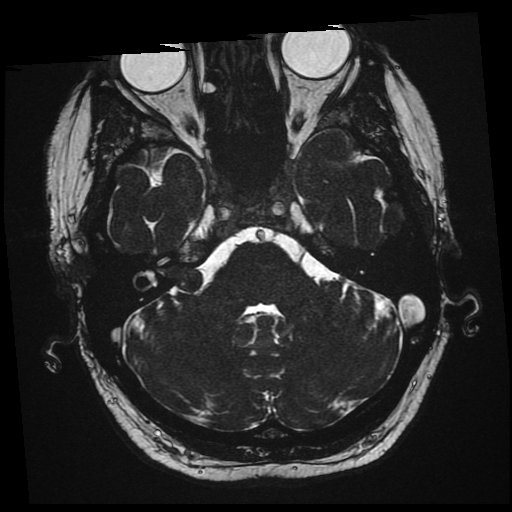
Axial MRI of the internal auditory canals at 1.5 T in a female patient, from routine clinical care. The patient's right is on the left of the image.
Slice 37 of 64, high-resolution T2-weighted (FIESTA) (0.5 mm spacing, numbered from below).
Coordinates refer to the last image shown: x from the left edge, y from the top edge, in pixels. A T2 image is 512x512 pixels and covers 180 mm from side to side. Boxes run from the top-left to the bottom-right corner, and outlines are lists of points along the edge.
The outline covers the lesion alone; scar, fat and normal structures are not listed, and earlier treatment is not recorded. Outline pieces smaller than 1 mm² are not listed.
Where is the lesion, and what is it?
There is a right-sided vestibular schwannoma, box left=165, top=267, right=202, bottom=292. Longest in-plane diameter 14 mm, perpendicular width 8.7 mm. Compared with the bright fluid it appears gray.
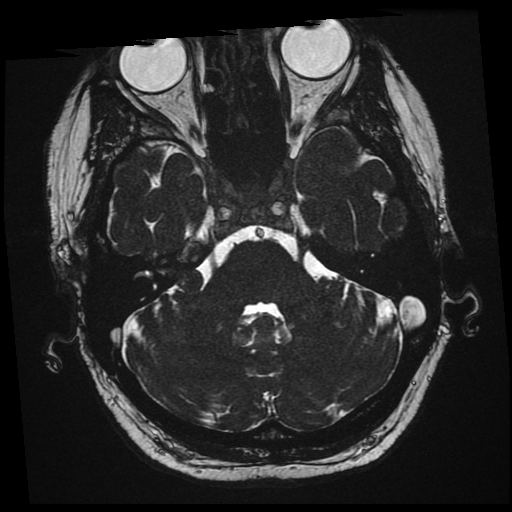
Slice 39 of 64, 1 mm higher.
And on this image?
Schwannoma, box left=165, top=269, right=203, bottom=294. Longest in-plane diameter 14 mm, perpendicular width 9.2 mm. Compared with the bright fluid it appears gray.
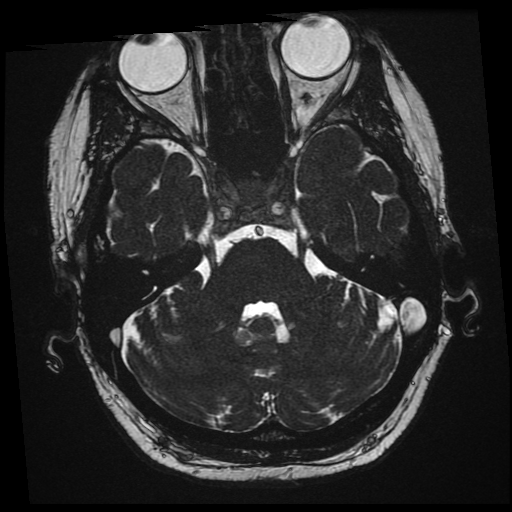
Slice 41 of 64, 1 mm higher.
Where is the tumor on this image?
Schwannoma, box left=180, top=271, right=202, bottom=296. Longest in-plane diameter 9.4 mm, perpendicular width 7.8 mm. Compared with the bright fluid it appears gray.
These levels pass through the middle part of a right vestibular schwannoma that spans 8.5 mm from bottom to top.